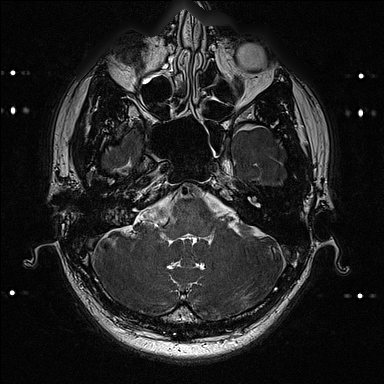
MRI through the posterior fossa, axial plane, 1.5 T. 34-year-old man; planning study for stereotactic radiosurgery. Anterior is up and the patient's left is on the viewer's right.
Slice 15 of 40, T2-weighted 3D turbo spin-echo (1.5 mm spacing, numbered from below).
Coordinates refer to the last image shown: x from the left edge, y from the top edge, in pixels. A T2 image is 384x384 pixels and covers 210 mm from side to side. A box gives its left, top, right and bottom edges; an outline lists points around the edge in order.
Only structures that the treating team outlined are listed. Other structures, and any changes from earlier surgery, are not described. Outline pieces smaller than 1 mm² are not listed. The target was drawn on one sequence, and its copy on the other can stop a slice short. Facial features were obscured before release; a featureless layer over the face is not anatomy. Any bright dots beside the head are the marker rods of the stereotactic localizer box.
Vestibular schwannoma (acoustic neuroma) on the right, outline [158,217], [156,223], [151,226], [143,224], [139,218], [142,213], [148,209], [154,210], [157,212]. On this slice it is 10 mm along its longest axis and 9.3 mm across.
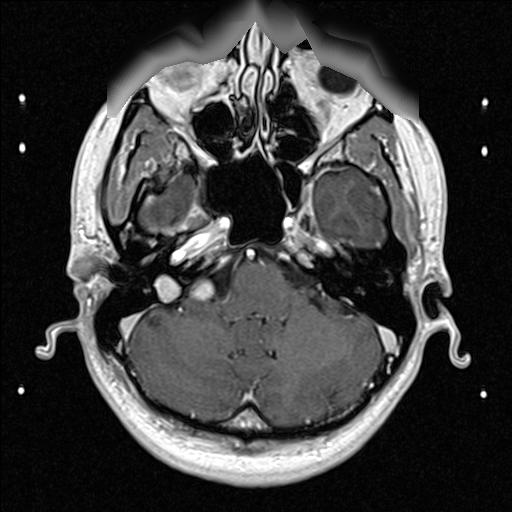
Post-gadolinium T1-weighted image at about the same level (slice 36 of 120).
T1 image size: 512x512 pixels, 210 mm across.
Tumor: outline [195,299], [190,291], [192,287], [201,280], [210,282], [213,285], [215,290], [214,294], [212,297], [205,302]. On this slice it is 10 mm along its longest axis and 8.7 mm across. It is bright after contrast. This slice clips the lower edge of the tumor.
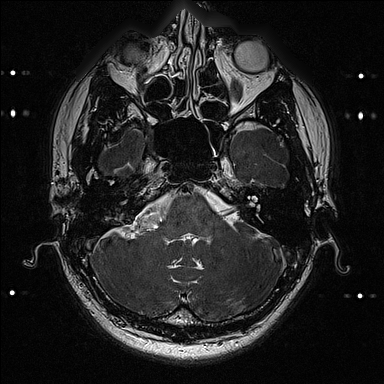
T2-weighted 3D turbo spin-echo, one slice higher (16/40).
Tumor: outline [158,210], [160,216], [159,221], [154,227], [150,229], [146,229], [140,226], [137,221], [137,219], [141,212], [146,207], [152,206], [156,208]. On this slice it is 13 mm along its longest axis and 11 mm across.
Right cochlea: box {"left": 122, "top": 200, "right": 127, "bottom": 205}.
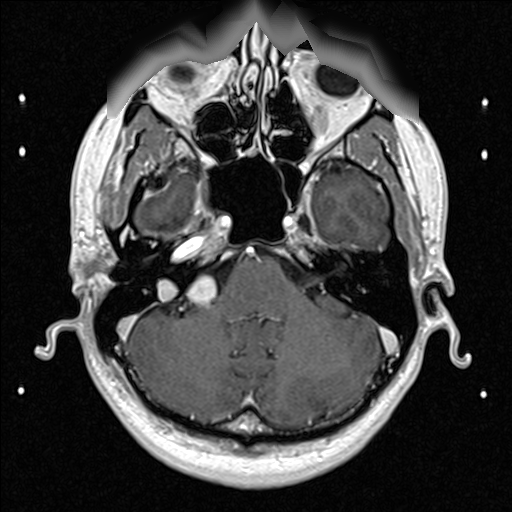
Post-gadolinium T1-weighted image at about the same level (slice 37 of 120).
Tumor: outline [199,305], [191,302], [187,296], [187,293], [193,284], [200,277], [205,275], [210,276], [214,280], [217,290], [216,297], [210,303], [204,305]. On this slice it is 13 mm along its longest axis and 11 mm across. The lesion enhances fairly homogeneously.
These levels pass through the lower part of the tumor, which is 15 mm tall in all.
The shortest distance from the tumor to the cochlea, over all slices, is 3.9 mm.